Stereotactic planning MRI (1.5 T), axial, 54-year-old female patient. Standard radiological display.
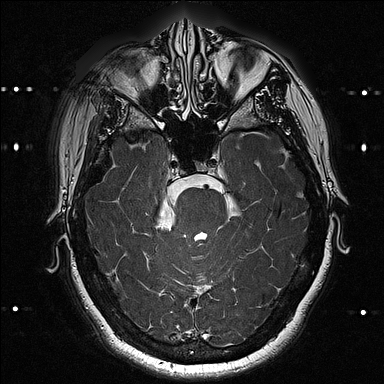
High-resolution T2-weighted image, slice 26/40 from the bottom; slice spacing 1.5 mm.
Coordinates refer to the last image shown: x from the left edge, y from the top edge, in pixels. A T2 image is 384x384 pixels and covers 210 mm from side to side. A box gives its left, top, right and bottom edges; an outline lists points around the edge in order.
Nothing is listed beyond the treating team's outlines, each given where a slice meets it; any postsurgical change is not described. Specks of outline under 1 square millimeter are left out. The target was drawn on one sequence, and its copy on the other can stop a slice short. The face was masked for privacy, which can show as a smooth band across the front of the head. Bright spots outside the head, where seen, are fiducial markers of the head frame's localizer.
There is a right-sided vestibular schwannoma, outline (x=172, y=216), (x=172, y=222), (x=168, y=227), (x=164, y=227), (x=158, y=223), (x=158, y=218), (x=161, y=212), (x=166, y=212), (x=170, y=215). Longest in-plane diameter 8.8 mm, perpendicular width 8.7 mm.
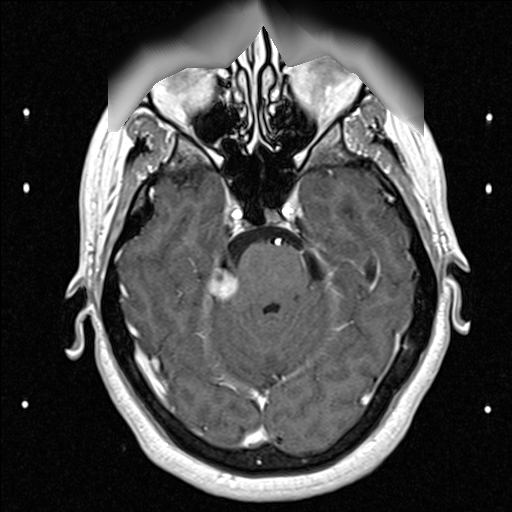
The matching post-gadolinium T1-weighted slice (45 of 120).
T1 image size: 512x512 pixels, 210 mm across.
The tumor on this image: outline (x=225, y=271), (x=231, y=273), (x=237, y=278), (x=238, y=284), (x=237, y=289), (x=235, y=293), (x=228, y=299), (x=223, y=300), (x=211, y=293), (x=210, y=286), (x=212, y=280), (x=217, y=273). Longest in-plane diameter 12 mm, perpendicular width 12 mm. It enhances and is brighter than brain.
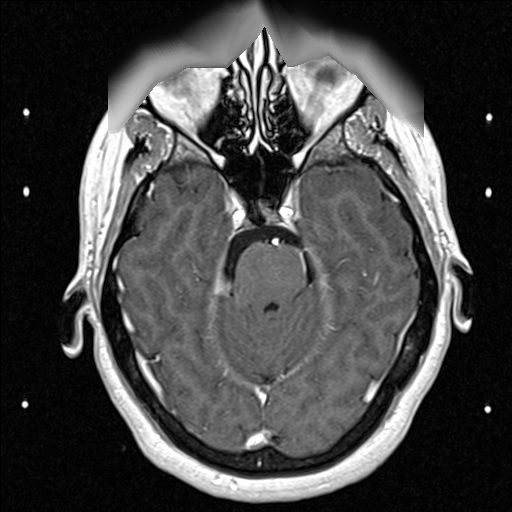
Next slice up, post-gadolinium T1-weighted (46 of 120).
The tumor on this image: box x1=219, y1=280, x2=231, y2=293. Longest in-plane diameter 5.6 mm, perpendicular width 4.8 mm. It enhances and is brighter than brain. This slice clips the upper edge of the tumor.
These levels pass through the upper part of a right vestibular schwannoma that spans 21 mm from bottom to top.